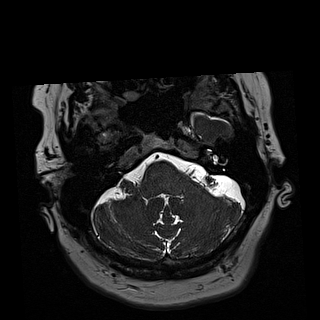
Axial 3 T MRI through the temporal bones and posterior fossa of a woman; standard radiological display. The slices are somewhat oblique; heights and depths follow the stack.
High-resolution T2-weighted (SPACE), slice 43 of 60 (counted upward, 0.5 mm apart).
Findings:
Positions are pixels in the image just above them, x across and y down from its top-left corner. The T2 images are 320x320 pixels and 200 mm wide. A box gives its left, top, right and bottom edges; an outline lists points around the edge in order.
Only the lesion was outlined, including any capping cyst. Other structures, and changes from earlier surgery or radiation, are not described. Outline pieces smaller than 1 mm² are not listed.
Left vestibular schwannoma: box left=202, top=155, right=210, bottom=162. Longest in-plane diameter 5.5 mm, perpendicular width 4.6 mm.
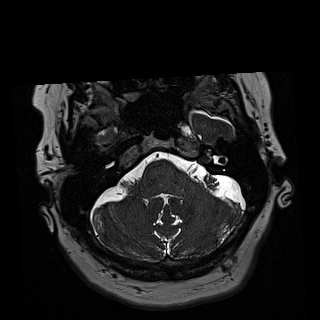
Slice 45 of 60, 1 mm higher.
Tumor: box left=197, top=154, right=210, bottom=165. Longest in-plane diameter 8.4 mm, perpendicular width 6.3 mm. Compared with the bright fluid it appears gray.
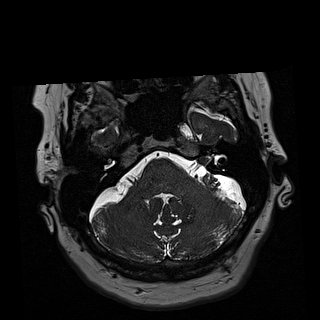
Slice 47 of 60, 1 mm higher.
Tumor: box left=197, top=156, right=209, bottom=166. Longest in-plane diameter 8 mm, perpendicular width 6.1 mm. Compared with the bright fluid it appears gray.
Summary:
The tumor is at its widest on slice 45: 8.4 x 6.3 mm. Over all slices it is 5 mm tall, with a volume of 0.11 cm³.